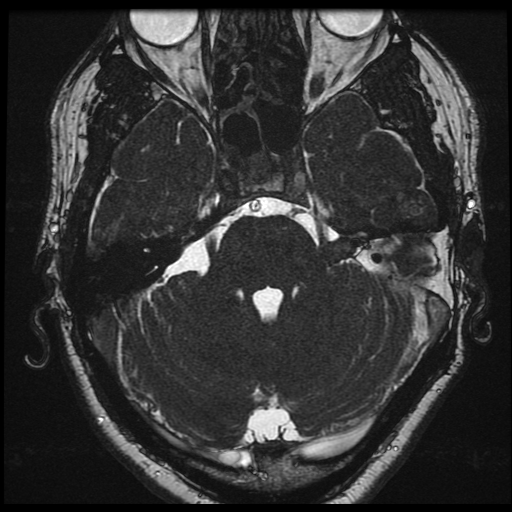
Axial MRI of the internal auditory canals at 1.5 T in a male patient, from routine clinical care. The patient's right is on the left of the image.
Slice 42 of 64, FIESTA (0.5 mm spacing, numbered from below).
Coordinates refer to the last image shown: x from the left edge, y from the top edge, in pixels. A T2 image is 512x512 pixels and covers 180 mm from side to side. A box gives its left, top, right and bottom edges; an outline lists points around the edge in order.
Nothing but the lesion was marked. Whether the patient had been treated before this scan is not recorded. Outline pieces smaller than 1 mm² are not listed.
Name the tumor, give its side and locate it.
Vestibular schwannoma (acoustic neuroma) on the left, outline (356,247), (350,241), (347,241), (347,240), (337,239), (335,241), (329,241), (321,247), (320,257), (323,260), (325,260), (330,267), (332,267), (333,265), (339,262), (348,260), (350,257), (352,257), (353,254), (356,252). Longest in-plane diameter 13 mm, perpendicular width 9 mm. It is darker than the cerebrospinal fluid.
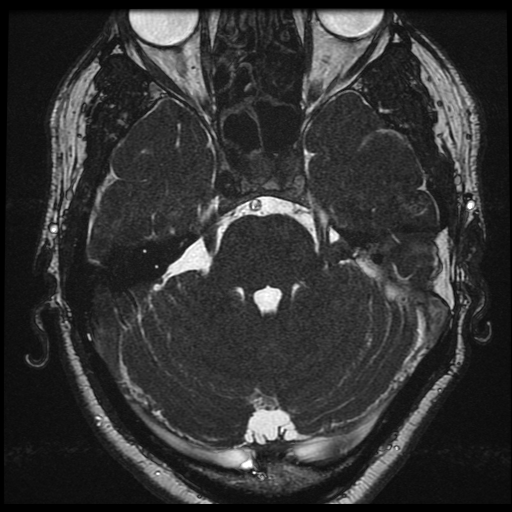
Slice 44 of 64.
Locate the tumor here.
Tumor: outline (346,240), (337,240), (329,246), (328,251), (326,253), (326,258), (328,262), (330,262), (331,264), (335,264), (336,262), (339,262), (341,260), (347,260), (353,257), (354,251). Longest in-plane diameter 10 mm, perpendicular width 8 mm.
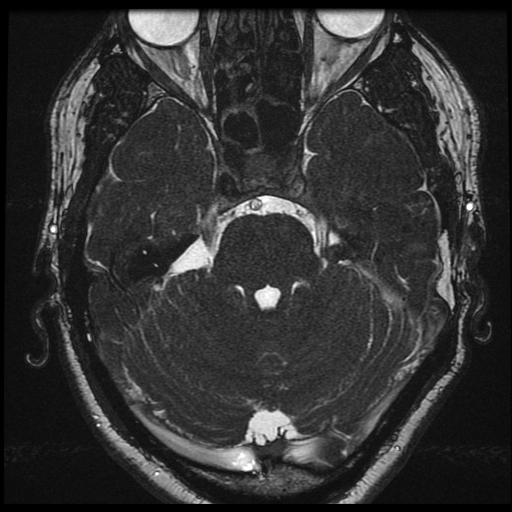
Slice 46 of 64.
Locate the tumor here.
Tumor: outline (322,250), (323,256), (325,256), (333,264), (338,264), (340,261), (352,260), (355,255), (355,252), (353,251), (353,249), (350,246), (348,246), (345,242), (336,242), (333,245), (326,246). Longest in-plane diameter 12 mm, perpendicular width 8.2 mm.
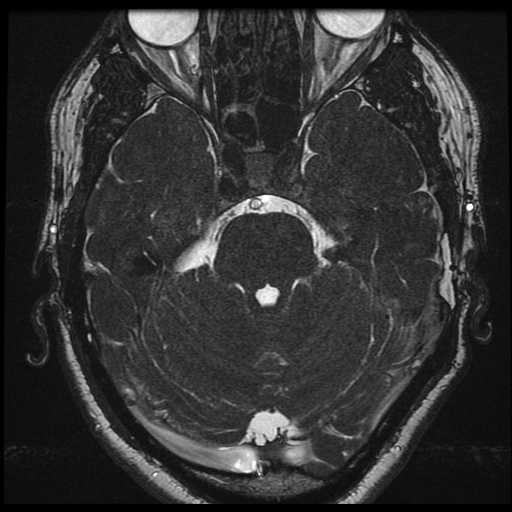
Slice 48 of 64.
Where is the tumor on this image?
Tumor: outline (323,251), (324,258), (328,258), (332,262), (339,262), (341,260), (344,260), (344,258), (345,258), (344,251), (339,245), (330,246). Longest in-plane diameter 8.1 mm, perpendicular width 6.4 mm. Its signal is lower than that of CSF on this sequence.
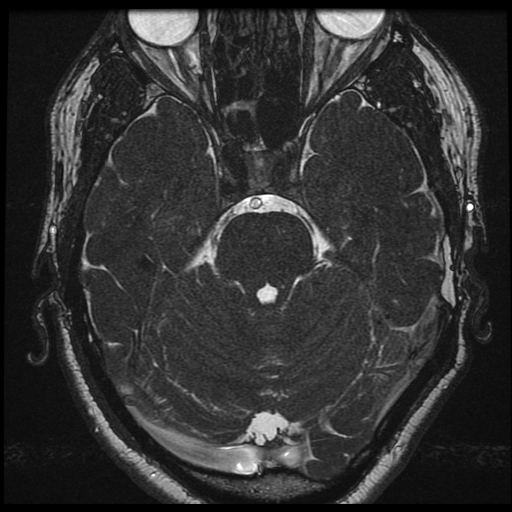
Slice 50 of 64.
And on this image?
Tumor: box (x1=323 y1=250 x2=337 y2=261). Longest in-plane diameter 5.6 mm, perpendicular width 3.6 mm.
These levels pass through the upper part of the tumor, which is 13 mm tall in all.